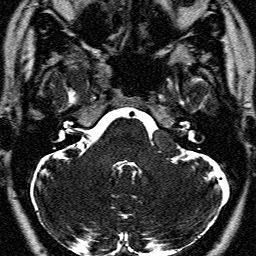
Axial 1 T MRI through the temporal bones and posterior fossa of a woman; standard radiological display.
T2-weighted image, slice 12/30 from the bottom; slice spacing 0.8 mm.
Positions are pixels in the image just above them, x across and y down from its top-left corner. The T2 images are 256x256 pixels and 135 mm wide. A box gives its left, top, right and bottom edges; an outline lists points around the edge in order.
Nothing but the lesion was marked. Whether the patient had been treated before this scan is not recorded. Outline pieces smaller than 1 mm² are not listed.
On the patient's left side there is a vestibular schwannoma (acoustic neuroma): outline (x=156, y=130), (x=153, y=134), (x=153, y=140), (x=155, y=142), (x=156, y=148), (x=166, y=157), (x=176, y=156), (x=177, y=151), (x=179, y=151), (x=177, y=149), (x=176, y=142), (x=184, y=134), (x=184, y=132), (x=183, y=131), (x=174, y=131), (x=174, y=130). Longest in-plane diameter 17 mm, perpendicular width 17 mm. Its signal is lower than that of CSF on this sequence.
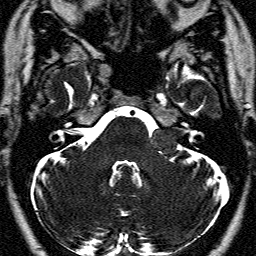
Slice 14 of 30, 1.5 mm higher.
Tumor: outline (x=156, y=129), (x=154, y=131), (x=154, y=134), (x=152, y=135), (x=153, y=146), (x=155, y=148), (x=161, y=150), (x=164, y=154), (x=170, y=155), (x=174, y=153), (x=177, y=148), (x=177, y=142), (x=184, y=136), (x=184, y=131), (x=177, y=130), (x=177, y=129). Longest in-plane diameter 18 mm, perpendicular width 15 mm. It is darker than the cerebrospinal fluid.
Left vestibular schwannoma (acoustic neuroma), 18 x 15 mm at its widest on T2, 14 mm craniocaudally; volume 1.3 cm³.